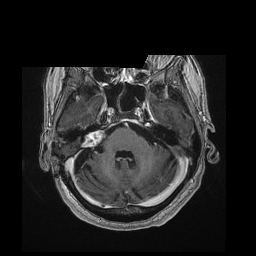
Routine MRI of the internal auditory meatuses and cerebellopontine angles, axial plane, 1.5 T, female patient. The patient's left is on the viewer's right.
Slice 43 of 116, post-gadolinium T1-weighted (1.5 mm spacing, numbered from below).
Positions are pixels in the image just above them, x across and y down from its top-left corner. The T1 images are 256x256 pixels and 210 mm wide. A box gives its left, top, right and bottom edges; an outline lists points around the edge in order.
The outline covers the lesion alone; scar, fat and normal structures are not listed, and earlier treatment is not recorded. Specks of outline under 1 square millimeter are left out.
Right vestibular schwannoma: box left=81, top=130, right=106, bottom=148. On this slice it is 24 mm along its longest axis and 13 mm across. It enhances unevenly, with darker areas inside.
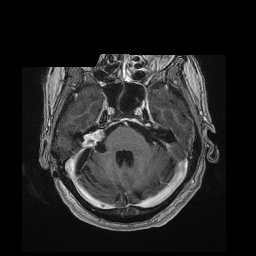
1.5 mm higher: slice 44/116.
Schwannoma, box left=81, top=130, right=105, bottom=148. On this slice it is 23 mm along its longest axis and 12 mm across.
Right vestibular schwannoma, 24 x 13 mm at its widest on T1, 15 mm craniocaudally; volume 2.1 cm³.